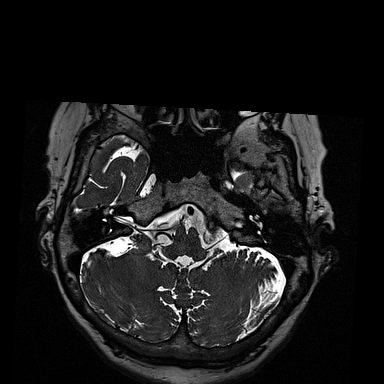
Routine clinical MRI of the inner ear region (axial, 3 T), woman; right side of the patient on the left.
Slice 24 of 60, T2-weighted 3D SPACE (0.5 mm spacing, numbered from below).
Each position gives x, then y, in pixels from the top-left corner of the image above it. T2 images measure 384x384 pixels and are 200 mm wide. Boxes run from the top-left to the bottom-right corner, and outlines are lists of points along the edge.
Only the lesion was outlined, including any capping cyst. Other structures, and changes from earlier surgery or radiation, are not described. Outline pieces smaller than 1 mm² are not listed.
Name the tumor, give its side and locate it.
There is a left-sided vestibular schwannoma (acoustic neuroma), box (x1=234 y1=222 x2=243 y2=228). On this slice it is 5 mm along its longest axis and 4 mm across.
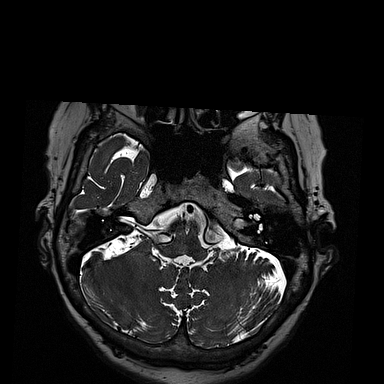
Slice 26 of 60.
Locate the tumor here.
The tumor on this image: box (x1=233 y1=219 x2=249 y2=231). On this slice it is 8.3 mm along its longest axis and 6.4 mm across. Its signal is lower than that of CSF on this sequence.
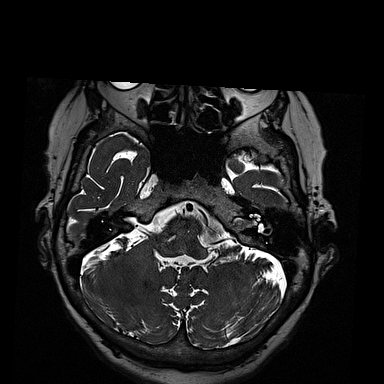
Slice 28 of 60.
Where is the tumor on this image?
The tumor on this image: box (x1=233 y1=218 x2=249 y2=229). On this slice it is 8.8 mm along its longest axis and 6.9 mm across.
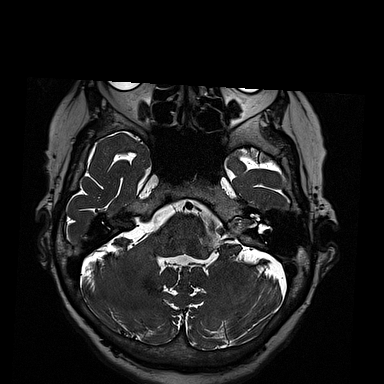
Slice 30 of 60.
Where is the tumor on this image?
The tumor on this image: 2 parts, box (x1=228 y1=218 x2=251 y2=236); box (x1=217 y1=228 x2=223 y2=235). Compared with the bright fluid it appears gray.
These levels pass through the lower part of the tumor, which is 14 mm tall in all.